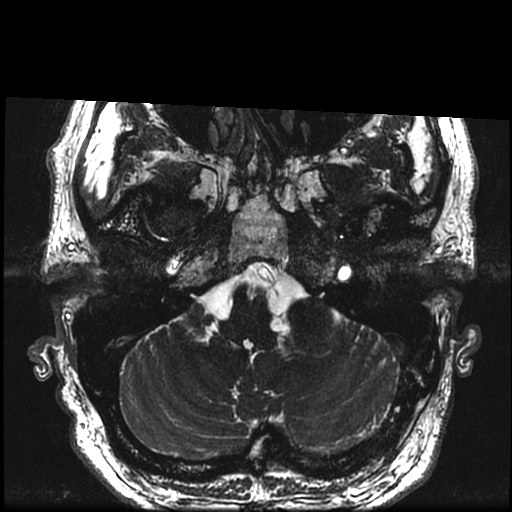
Routine MRI of the internal auditory meatuses and cerebellopontine angles, axial plane, 3 T, male patient. The patient's left is on the viewer's right.
FIESTA, slice 20 of 72 (counted upward, 0.5 mm apart).
FINDINGS:
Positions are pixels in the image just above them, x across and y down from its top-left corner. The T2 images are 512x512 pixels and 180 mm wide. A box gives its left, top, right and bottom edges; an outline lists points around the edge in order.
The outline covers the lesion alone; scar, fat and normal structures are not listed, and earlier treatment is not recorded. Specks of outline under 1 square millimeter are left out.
There is a left-sided vestibular schwannoma, box {"x1": 287, "y1": 297, "x2": 335, "y2": 355}. It measures 22 x 18 mm on this slice (longest diameter and the width at right angles to it). Its signal is lower than that of CSF on this sequence.
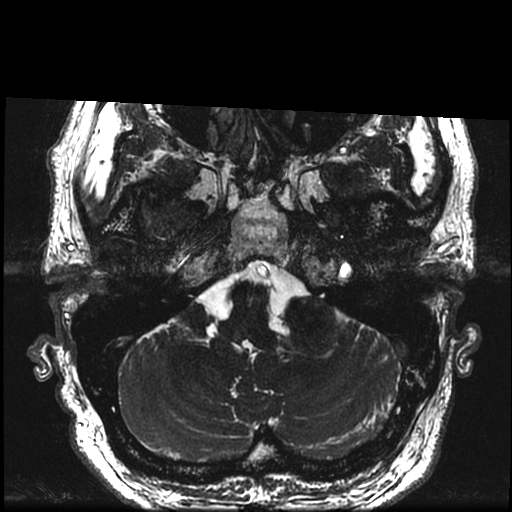
Slice 22 of 72, 1 mm higher.
The tumor on this image: box {"x1": 284, "y1": 296, "x2": 338, "y2": 355}. It measures 24 x 20 mm on this slice (longest diameter and the width at right angles to it).
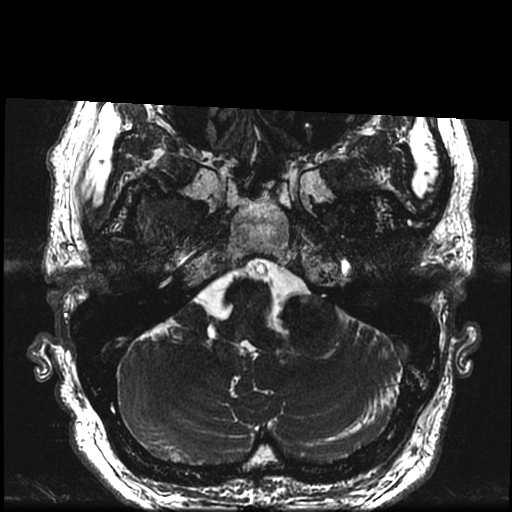
Slice 24 of 72, 1 mm higher.
The tumor on this image: box {"x1": 280, "y1": 295, "x2": 342, "y2": 357}. It measures 24 x 20 mm on this slice (longest diameter and the width at right angles to it).
IMPRESSION:
These levels pass through the lower part of a left vestibular schwannoma that spans 28 mm from bottom to top.